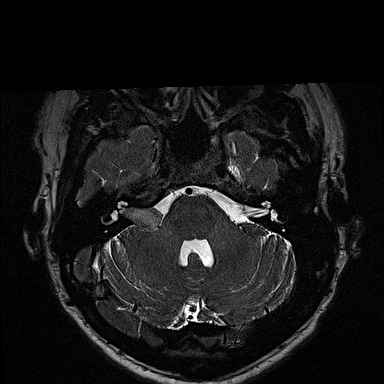
Routine MRI of the internal auditory meatuses and cerebellopontine angles, axial plane, 3 T, male patient. The patient's left is on the viewer's right.
Slice 33 of 72, T2-weighted 3D SPACE (0.5 mm spacing, numbered from below).
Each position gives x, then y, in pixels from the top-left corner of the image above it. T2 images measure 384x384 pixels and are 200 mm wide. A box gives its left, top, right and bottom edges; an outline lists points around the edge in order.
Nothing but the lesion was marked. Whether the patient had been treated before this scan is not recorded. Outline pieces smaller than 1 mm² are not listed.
On the patient's right side there is a vestibular schwannoma: box [123, 207, 163, 230]. It measures 21 x 12 mm on this slice (longest diameter and the width at right angles to it). Its signal is lower than that of CSF on this sequence.
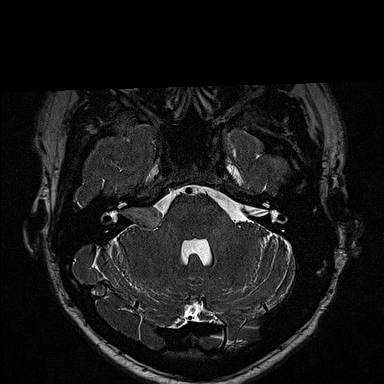
Slice 35 of 72.
Tumor: box [119, 207, 163, 230]. It measures 23 x 12 mm on this slice (longest diameter and the width at right angles to it).
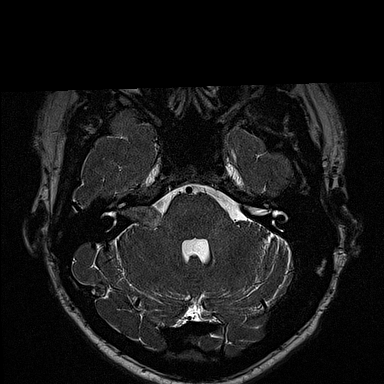
Slice 37 of 72.
Tumor: box [121, 206, 161, 229]. It measures 21 x 11 mm on this slice (longest diameter and the width at right angles to it). Its signal is lower than that of CSF on this sequence.
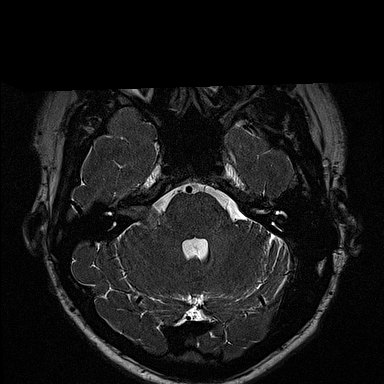
Slice 39 of 72.
Tumor: box [118, 205, 161, 230]. It measures 23 x 12 mm on this slice (longest diameter and the width at right angles to it). Its signal is lower than that of CSF on this sequence.
These levels pass through the middle part of a right vestibular schwannoma that spans 12 mm from bottom to top.